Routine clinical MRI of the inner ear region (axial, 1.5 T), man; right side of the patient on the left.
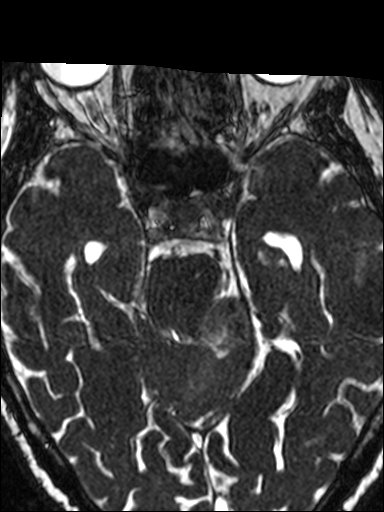
CISS image, slice 73/88 from the bottom; slice spacing 0.7 mm.
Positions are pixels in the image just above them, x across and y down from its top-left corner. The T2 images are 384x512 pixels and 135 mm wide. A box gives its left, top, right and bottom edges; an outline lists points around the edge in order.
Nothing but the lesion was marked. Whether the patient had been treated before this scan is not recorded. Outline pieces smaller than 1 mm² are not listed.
There is a left-sided vestibular schwannoma (acoustic neuroma), box x1=203, y1=298, x2=251, y2=350. It measures 19 x 17 mm on this slice (longest diameter and the width at right angles to it). Compared with the bright fluid it appears gray.
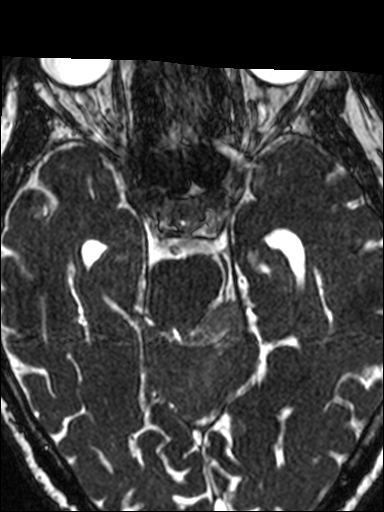
Slice 75 of 88, 1.4 mm higher.
The tumor on this image: box x1=202, y1=303, x2=243, y2=348. It measures 17 x 14 mm on this slice (longest diameter and the width at right angles to it). Compared with the bright fluid it appears gray.
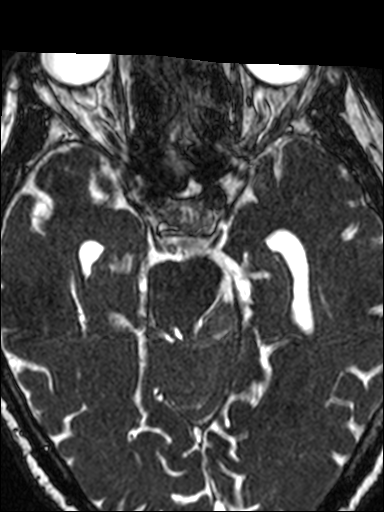
Slice 77 of 88, 1.4 mm higher.
The tumor on this image: box x1=202, y1=304, x2=233, y2=336. It measures 13 x 8.4 mm on this slice (longest diameter and the width at right angles to it). Compared with the bright fluid it appears gray.
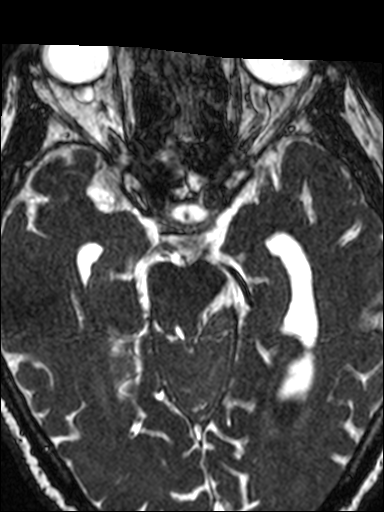
Slice 79 of 88, 1.4 mm higher.
The tumor on this image: box x1=204, y1=311, x2=230, y2=337. It measures 12 x 7.2 mm on this slice (longest diameter and the width at right angles to it).
These levels pass through the upper part of a left vestibular schwannoma (acoustic neuroma) that spans 43 mm from bottom to top.